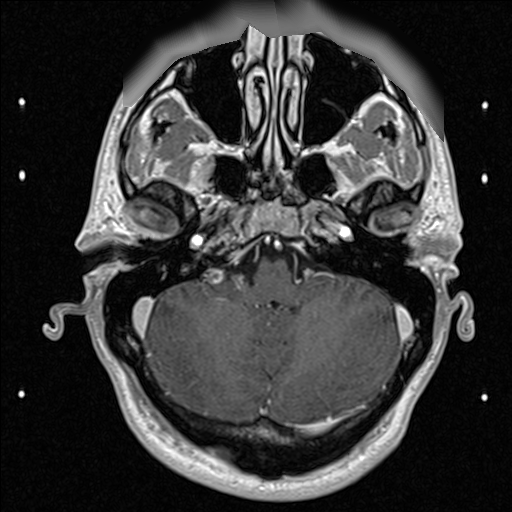
44-year-old man. Axial 1.5 T MRI through the skull base and posterior fossa, done to plan Gamma Knife treatment; right side of the patient on the left.
Post-gadolinium T1-weighted, slice 39 of 120 (counted upward, 1.5 mm apart).
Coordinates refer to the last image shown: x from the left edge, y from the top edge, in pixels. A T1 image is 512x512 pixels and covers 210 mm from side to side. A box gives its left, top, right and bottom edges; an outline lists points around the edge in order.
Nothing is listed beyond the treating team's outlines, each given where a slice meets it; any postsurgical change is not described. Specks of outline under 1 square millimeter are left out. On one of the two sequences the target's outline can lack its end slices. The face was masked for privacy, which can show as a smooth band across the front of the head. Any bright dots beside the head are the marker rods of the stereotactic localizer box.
Vestibular schwannoma on the right, box {"x1": 208, "y1": 271, "x2": 221, "y2": 279}. Longest in-plane diameter 5.1 mm, perpendicular width 3.3 mm. The lesion enhances. This slice clips the lower edge of the tumor.
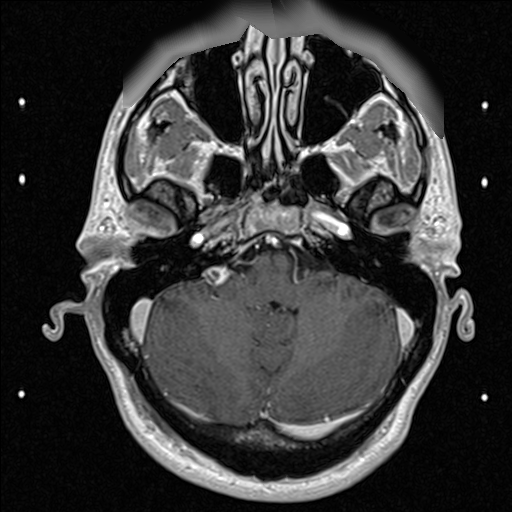
Slice 40 of 120, post-gadolinium T1-weighted.
Tumor: box {"x1": 208, "y1": 267, "x2": 229, "y2": 286}. Longest in-plane diameter 8.7 mm, perpendicular width 7.5 mm. A large part of the lesion stays dark after contrast.
These levels pass through the lower part of a right vestibular schwannoma that spans 20 mm from bottom to top.